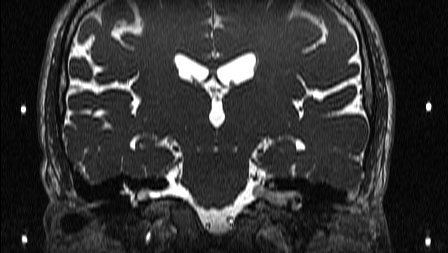
54-year-old male patient. Coronal views rebuilt from the axial 3D planning MRI (1.5 T), patient's right on the left.
Coronal view 1/3 (anterior first), CISS.
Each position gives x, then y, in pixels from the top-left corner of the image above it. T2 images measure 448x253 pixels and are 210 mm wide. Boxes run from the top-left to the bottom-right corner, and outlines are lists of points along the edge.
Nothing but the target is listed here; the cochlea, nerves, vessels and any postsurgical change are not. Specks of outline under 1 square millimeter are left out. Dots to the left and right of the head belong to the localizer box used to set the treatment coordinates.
Acoustic neuroma (vestibular schwannoma) on the left, box left=253, top=184, right=295, bottom=205. Transverse 20 mm, craniocaudal 9.8 mm in this plane. Its signal is lower than that of CSF on this sequence.
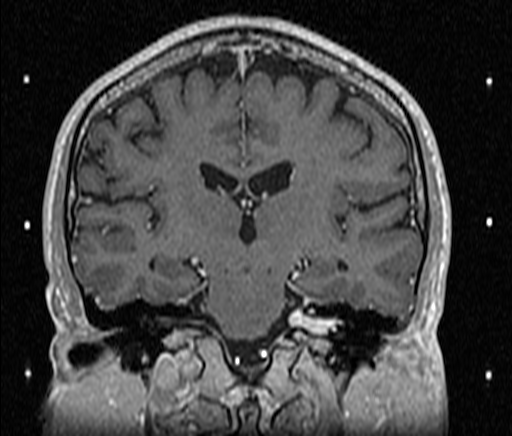
The same plane, T1-weighted with contrast.
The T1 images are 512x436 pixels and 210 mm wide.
The tumor on this image: box left=289, top=310, right=337, bottom=334. Transverse 20 mm, craniocaudal 9.8 mm in this plane. The lesion enhances fairly homogeneously.
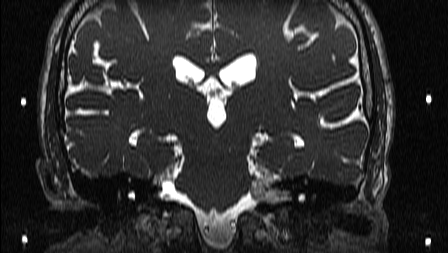
Coronal view 2/3 (anterior first), CISS.
The tumor on this image: box left=251, top=180, right=291, bottom=203. Transverse 19 mm, craniocaudal 11 mm in this plane.
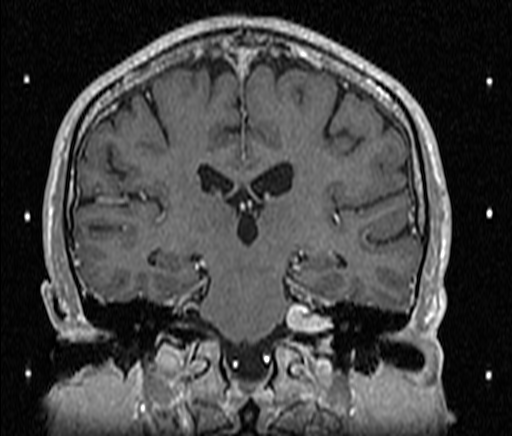
The same plane, T1-weighted with contrast.
The tumor on this image: box left=287, top=306, right=333, bottom=333. Transverse 19 mm, craniocaudal 11 mm in this plane. It is bright after contrast.
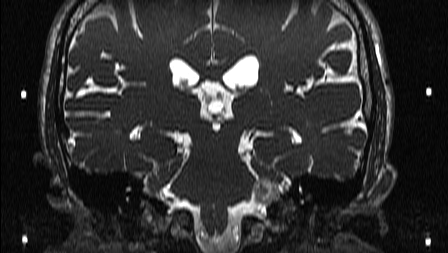
Coronal view 3/3 (anterior first), CISS.
The tumor on this image: box left=253, top=177, right=281, bottom=205. Transverse 13 mm, craniocaudal 13 mm in this plane.
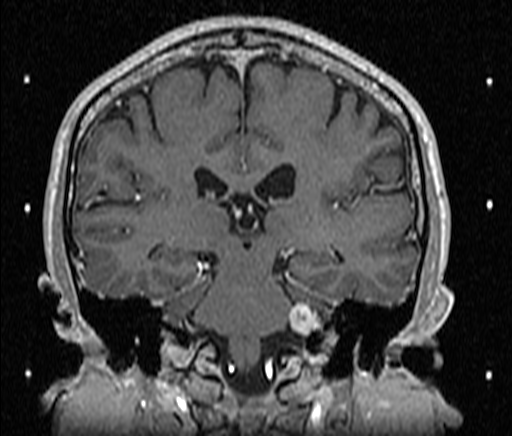
The same plane, T1-weighted with contrast.
The tumor on this image: box left=289, top=303, right=321, bottom=334. Transverse 13 mm, craniocaudal 13 mm in this plane.
From the outlines on all axial T1 slices, the tumor spans 21 mm from side to side, 15 mm from front to back and 14 mm from bottom to top; its volume is 1.4 cm³.